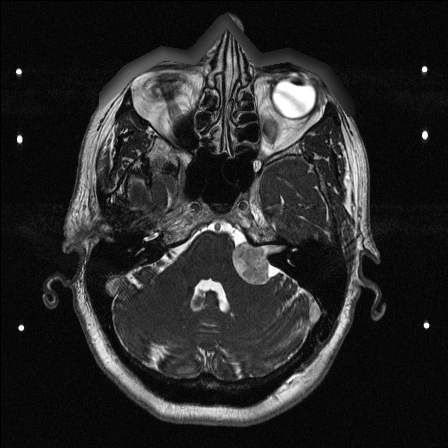
Axial MRI of the head at 1.5 T in a 66-year-old woman, acquired for Gamma Knife radiosurgery planning. The patient's right is on the left of the image.
High-resolution T2-weighted (CISS), slice 30 of 80 (counted upward, 1.5 mm apart).
FINDINGS:
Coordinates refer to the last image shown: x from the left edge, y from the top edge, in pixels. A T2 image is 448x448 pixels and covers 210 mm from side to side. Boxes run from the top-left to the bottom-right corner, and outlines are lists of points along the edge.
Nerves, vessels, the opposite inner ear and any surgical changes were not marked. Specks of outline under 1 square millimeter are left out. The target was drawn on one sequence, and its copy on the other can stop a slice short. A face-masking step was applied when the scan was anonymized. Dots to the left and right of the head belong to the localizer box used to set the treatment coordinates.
There is a left-sided acoustic neuroma (vestibular schwannoma), outline (269, 281), (259, 286), (250, 285), (238, 276), (232, 262), (233, 251), (238, 245), (243, 242), (255, 247), (268, 248), (270, 251), (267, 257), (269, 266). On this slice it is 22 mm along its longest axis and 19 mm across. Its signal is lower than that of CSF on this sequence.
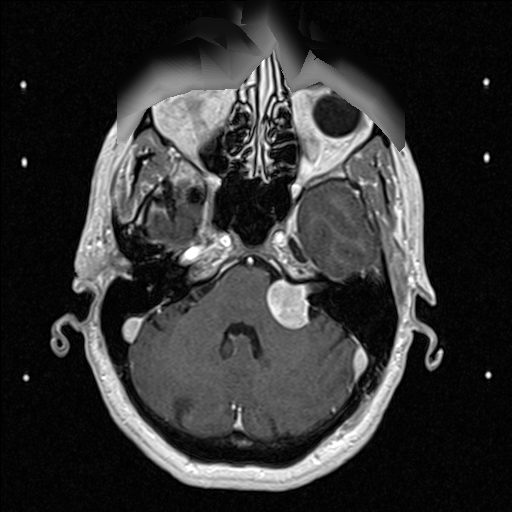
The matching T1-weighted with contrast slice (40 of 120).
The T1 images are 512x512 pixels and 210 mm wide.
The tumor on this image: outline (309, 324), (298, 329), (288, 328), (274, 319), (266, 303), (267, 290), (273, 283), (279, 279), (292, 285), (308, 286), (310, 290), (307, 297), (309, 307). On this slice it is 22 mm along its longest axis and 19 mm across. It enhances strongly and fairly evenly.
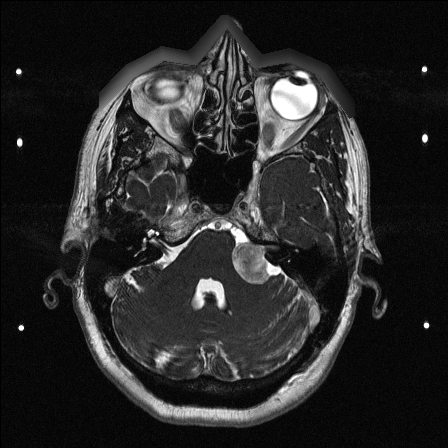
Next slice up, high-resolution T2-weighted (CISS) (31 of 80).
The tumor on this image: outline (265, 283), (261, 285), (249, 284), (237, 274), (231, 261), (232, 250), (235, 247), (245, 242), (266, 248), (266, 258), (269, 275). On this slice it is 22 mm along its longest axis and 18 mm across. Compared with the bright fluid it appears gray.
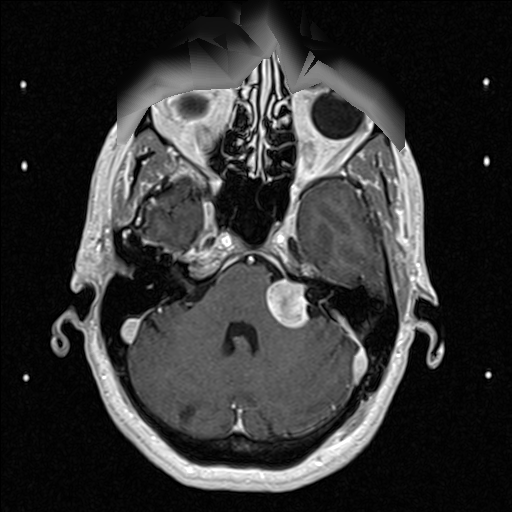
The matching T1-weighted with contrast slice (41 of 120).
The tumor on this image: outline (270, 285), (281, 280), (306, 286), (306, 298), (309, 317), (304, 326), (300, 328), (286, 327), (272, 316), (266, 302), (267, 289). On this slice it is 22 mm along its longest axis and 18 mm across. It is bright after contrast.
IMPRESSION:
Largest axial size 22 x 19 mm, craniocaudal extent 21 mm, volume 3.9 cm³ (from the T1 outlines on all slices).